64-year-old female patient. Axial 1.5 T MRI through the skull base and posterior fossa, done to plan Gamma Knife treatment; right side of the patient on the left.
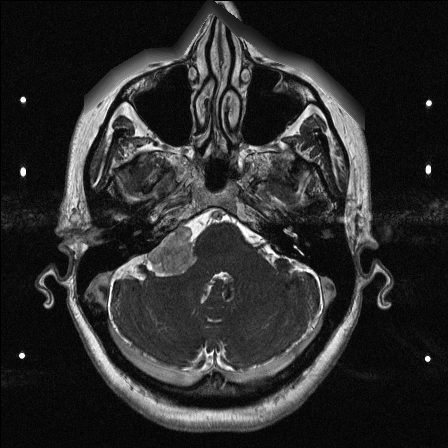
High-resolution T2-weighted (CISS) image, slice 29/80 from the bottom; slice spacing 1.5 mm.
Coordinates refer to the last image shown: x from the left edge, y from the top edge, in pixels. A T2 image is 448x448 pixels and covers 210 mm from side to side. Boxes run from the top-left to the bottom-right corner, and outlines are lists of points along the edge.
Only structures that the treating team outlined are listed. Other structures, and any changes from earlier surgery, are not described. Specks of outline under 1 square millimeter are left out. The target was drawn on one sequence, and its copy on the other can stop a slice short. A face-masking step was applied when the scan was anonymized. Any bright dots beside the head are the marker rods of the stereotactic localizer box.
Acoustic neuroma (vestibular schwannoma) on the right, box {"x1": 147, "y1": 227, "x2": 194, "y2": 274}. On this slice it is 25 mm along its longest axis and 19 mm across. Its signal is lower than that of CSF on this sequence.
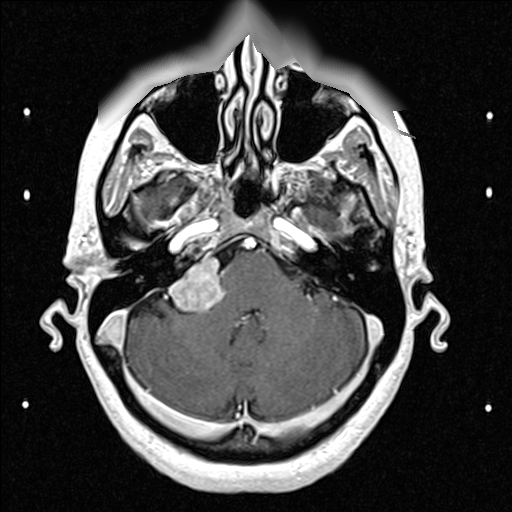
Nearly the same level, contrast-enhanced T1-weighted 3D gradient-echo, slice 30/120.
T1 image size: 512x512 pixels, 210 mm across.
Schwannoma, box {"x1": 168, "y1": 258, "x2": 223, "y2": 311}. On this slice it is 25 mm along its longest axis and 20 mm across. Enhancement is strong and mostly uniform.
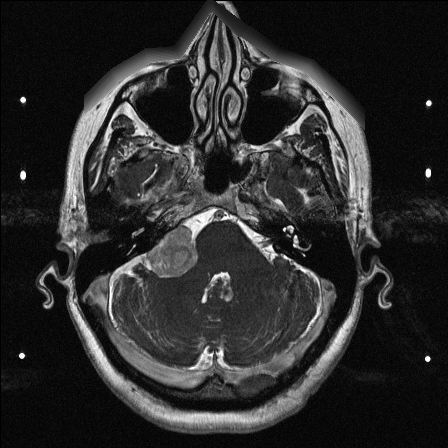
Next slice up, high-resolution T2-weighted (CISS) (30 of 80).
Schwannoma, box {"x1": 147, "y1": 227, "x2": 196, "y2": 276}. On this slice it is 26 mm along its longest axis and 21 mm across. Its signal is lower than that of CSF on this sequence.
Cochlea on the right, box {"x1": 135, "y1": 228, "x2": 144, "y2": 235}.
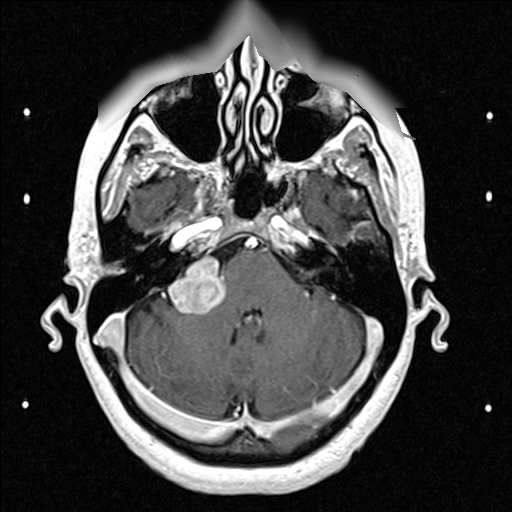
Nearly the same level, contrast-enhanced T1-weighted 3D gradient-echo, slice 31/120.
Schwannoma, box {"x1": 168, "y1": 257, "x2": 225, "y2": 314}. On this slice it is 26 mm along its longest axis and 21 mm across. It enhances strongly and fairly evenly.
Cochlea on the right, box {"x1": 154, "y1": 258, "x2": 164, "y2": 266}.
These levels pass through the lower part of the tumor, which is 22 mm tall in all.
At their closest over all slices, the outlines of the tumor and the cochlea are 8.8 mm apart.